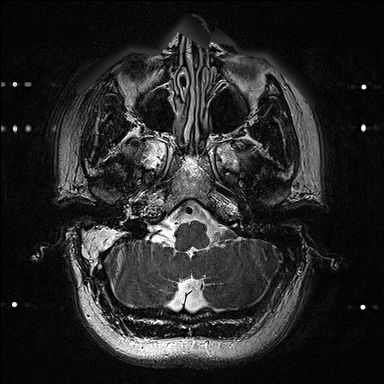
MRI through the posterior fossa, axial plane, 1.5 T. 43-year-old female patient; planning study for stereotactic radiosurgery. Anterior is up and the patient's left is on the viewer's right.
T2-weighted 3D turbo spin-echo, slice 17 of 40 (counted upward, 1.5 mm apart).
Findings:
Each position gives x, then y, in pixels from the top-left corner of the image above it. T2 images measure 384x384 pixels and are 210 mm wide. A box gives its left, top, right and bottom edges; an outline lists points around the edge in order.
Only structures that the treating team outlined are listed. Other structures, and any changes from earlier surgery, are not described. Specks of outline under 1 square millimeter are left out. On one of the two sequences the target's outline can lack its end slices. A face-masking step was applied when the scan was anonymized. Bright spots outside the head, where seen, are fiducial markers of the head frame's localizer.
Vestibular schwannoma (acoustic neuroma) on the right, box {"left": 162, "top": 223, "right": 171, "bottom": 231}. On this slice it is 5.5 mm along its longest axis and 4 mm across.
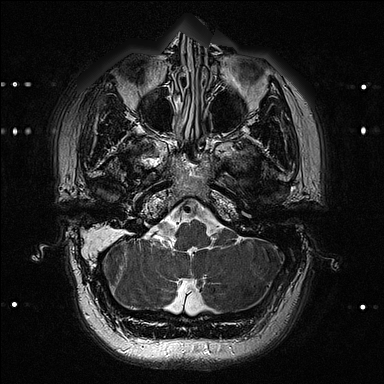
Slice 18 of 40, T2-weighted 3D turbo spin-echo.
Schwannoma, outline [176,233], [172,237], [165,236], [156,226], [156,224], [161,221], [165,221], [171,223], [176,227]. On this slice it is 12 mm along its longest axis and 8 mm across.
IMPRESSION:
These levels pass through the lower part of a right vestibular schwannoma (acoustic neuroma) that spans 24 mm from bottom to top.